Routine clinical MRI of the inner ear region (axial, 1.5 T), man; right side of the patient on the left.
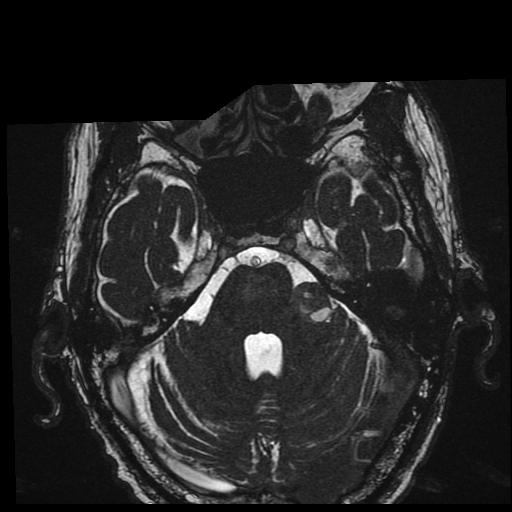
Heavily T2-weighted 3D FIESTA image, slice 43/64 from the bottom; slice spacing 0.5 mm.
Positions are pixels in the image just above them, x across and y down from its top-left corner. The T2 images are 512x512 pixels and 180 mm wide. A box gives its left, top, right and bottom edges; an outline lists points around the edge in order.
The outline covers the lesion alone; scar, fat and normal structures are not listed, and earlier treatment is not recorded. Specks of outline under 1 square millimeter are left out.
Left vestibular schwannoma (acoustic neuroma): outline [301,282], [292,290], [292,306], [296,315], [301,317], [304,321], [311,323], [325,322], [333,311], [331,299], [322,285], [318,282]. On this slice it is 16 mm along its longest axis and 14 mm across. Its signal is lower than that of CSF on this sequence.
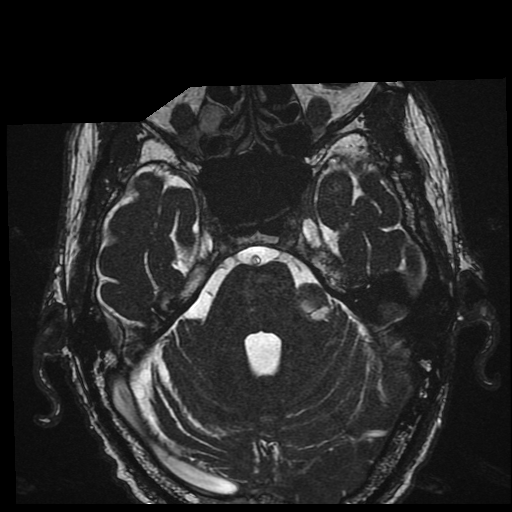
Slice 45 of 64.
Schwannoma, outline [300,284], [296,289], [298,311], [310,321], [324,322], [330,314], [330,301], [328,296], [324,293], [324,289], [317,283]. On this slice it is 16 mm along its longest axis and 12 mm across.
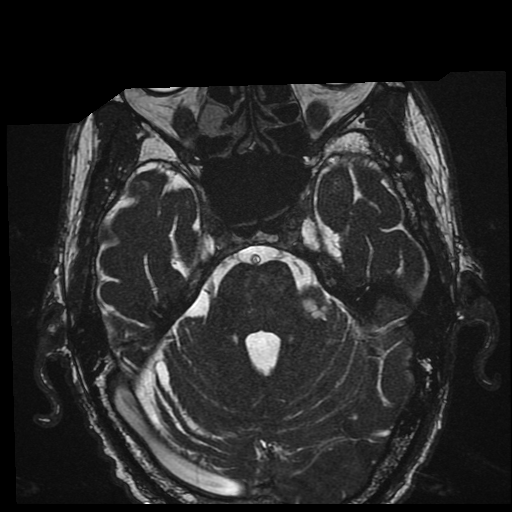
Slice 47 of 64.
Schwannoma, outline [310,285], [301,292], [301,309], [303,311], [303,314], [309,321], [312,321], [314,323], [321,323], [326,321], [329,317], [331,307], [329,301], [327,300], [325,292], [320,287]. On this slice it is 14 mm along its longest axis and 10 mm across. Compared with the bright fluid it appears gray.
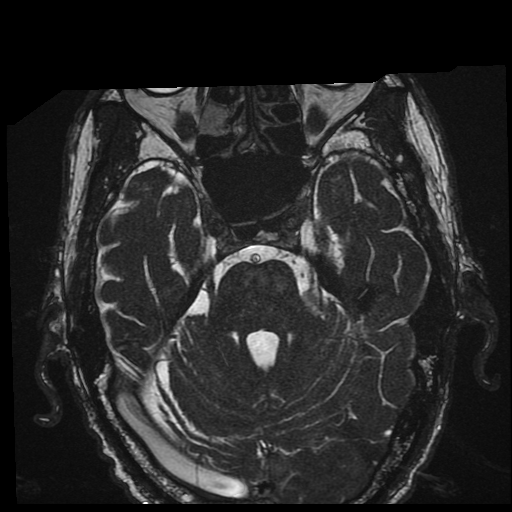
Slice 49 of 64.
Schwannoma, outline [303,292], [303,304], [305,305], [305,308], [309,311], [309,314], [311,316], [319,316], [318,300], [312,293]. On this slice it is 10 mm along its longest axis and 5.3 mm across. The tumor's outline ends on this slice.
These levels pass through the upper part of a left vestibular schwannoma (acoustic neuroma) that spans 17 mm from bottom to top.